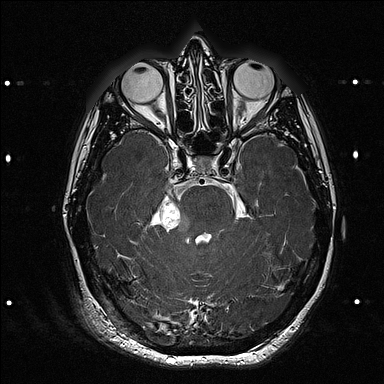
39-year-old female patient. Axial 1.5 T MRI through the skull base and posterior fossa, done to plan Gamma Knife treatment; right side of the patient on the left.
Thin-slice T2-weighted TSE image, slice 25/40 from the bottom; slice spacing 1.5 mm.
Findings:
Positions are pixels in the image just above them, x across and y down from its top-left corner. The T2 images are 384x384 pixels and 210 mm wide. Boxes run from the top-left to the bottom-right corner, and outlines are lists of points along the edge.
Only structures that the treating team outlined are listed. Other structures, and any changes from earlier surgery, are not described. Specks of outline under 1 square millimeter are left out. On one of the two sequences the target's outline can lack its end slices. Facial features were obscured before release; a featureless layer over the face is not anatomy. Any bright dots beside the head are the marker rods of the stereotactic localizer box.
Vestibular schwannoma (acoustic neuroma) on the right, outline [174, 227], [166, 227], [162, 224], [160, 220], [160, 215], [162, 208], [165, 202], [169, 200], [174, 203], [179, 211], [178, 218]. On this slice it is 15 mm along its longest axis and 10 mm across.
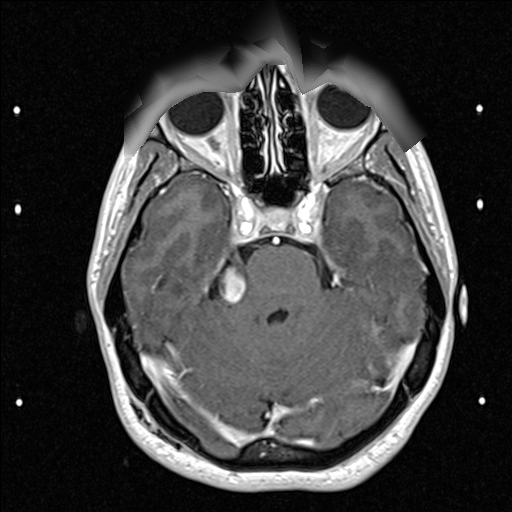
The matching post-gadolinium T1-weighted slice (44 of 120).
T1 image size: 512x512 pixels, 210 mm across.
Tumor: outline [229, 265], [232, 265], [237, 268], [245, 279], [243, 294], [238, 302], [228, 302], [220, 296], [219, 292], [220, 280]. On this slice it is 16 mm along its longest axis and 11 mm across. Enhancement is heterogeneous, with some poorly enhancing parts.
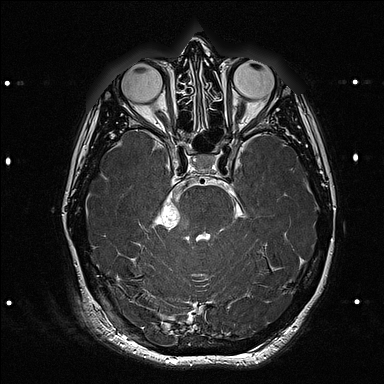
Thin-slice T2-weighted TSE, one slice higher (26/40).
Tumor: outline [171, 227], [165, 226], [162, 221], [164, 207], [165, 204], [168, 202], [173, 204], [178, 213], [178, 219], [176, 225]. On this slice it is 14 mm along its longest axis and 9.5 mm across.
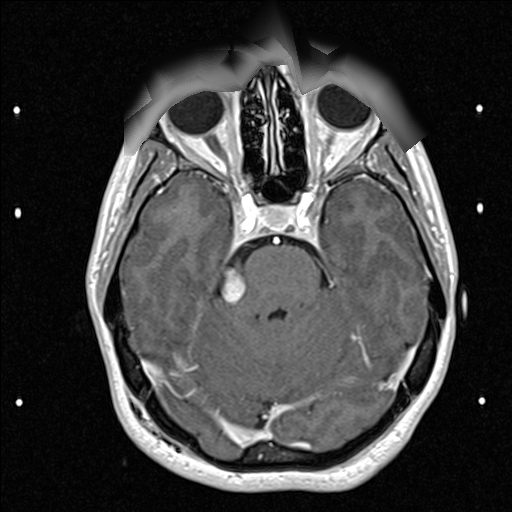
The matching post-gadolinium T1-weighted slice (45 of 120).
Tumor: outline [231, 268], [233, 268], [238, 271], [245, 283], [245, 291], [240, 300], [235, 302], [229, 302], [226, 300], [221, 294], [223, 274], [225, 271]. On this slice it is 14 mm along its longest axis and 9.6 mm across. It enhances and is brighter than brain.
Summary:
These levels pass through the upper part of a right vestibular schwannoma (acoustic neuroma) that spans 27 mm from bottom to top.